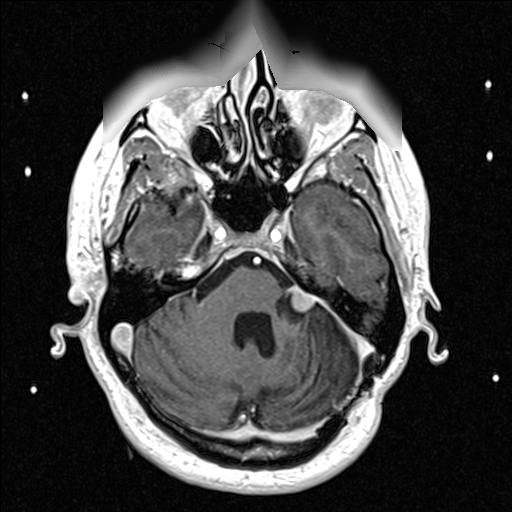
Axial MRI of the head at 1.5 T in a 51-year-old woman, acquired for Gamma Knife radiosurgery planning. The patient's right is on the left of the image.
Contrast-enhanced T1-weighted 3D gradient-echo, slice 38 of 120 (counted upward, 1.5 mm apart).
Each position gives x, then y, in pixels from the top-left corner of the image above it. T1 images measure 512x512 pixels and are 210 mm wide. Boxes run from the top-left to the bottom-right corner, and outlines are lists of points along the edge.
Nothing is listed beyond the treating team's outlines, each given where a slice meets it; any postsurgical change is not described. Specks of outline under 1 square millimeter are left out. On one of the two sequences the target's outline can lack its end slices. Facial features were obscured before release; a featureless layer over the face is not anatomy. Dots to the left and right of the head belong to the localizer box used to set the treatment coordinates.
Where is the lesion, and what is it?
Acoustic neuroma (vestibular schwannoma) on the left, outline (x=292, y=286), (x=298, y=286), (x=304, y=291), (x=309, y=294), (x=313, y=299), (x=314, y=305), (x=305, y=312), (x=298, y=311), (x=293, y=306), (x=291, y=295), (x=290, y=292), (x=290, y=289). It measures 12 x 8.8 mm on this slice (longest diameter and the width at right angles to it). The lesion enhances fairly homogeneously.
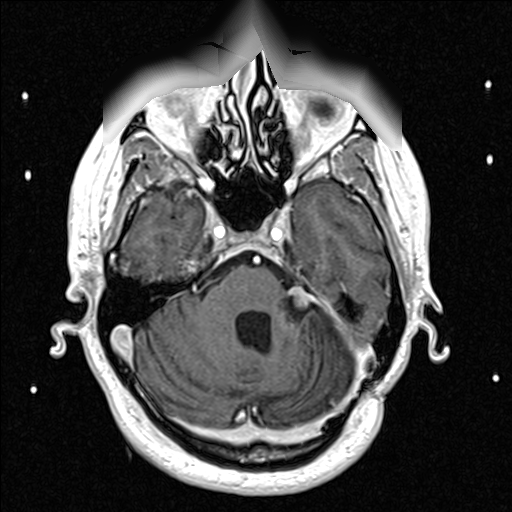
Next slice up, contrast-enhanced T1-weighted 3D gradient-echo (39 of 120).
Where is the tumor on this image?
Schwannoma, outline (x=290, y=290), (x=294, y=286), (x=302, y=287), (x=309, y=296), (x=312, y=301), (x=309, y=302), (x=306, y=308), (x=299, y=308), (x=296, y=306), (x=294, y=298), (x=290, y=294). It measures 10 x 7 mm on this slice (longest diameter and the width at right angles to it). It enhances and is brighter than brain.
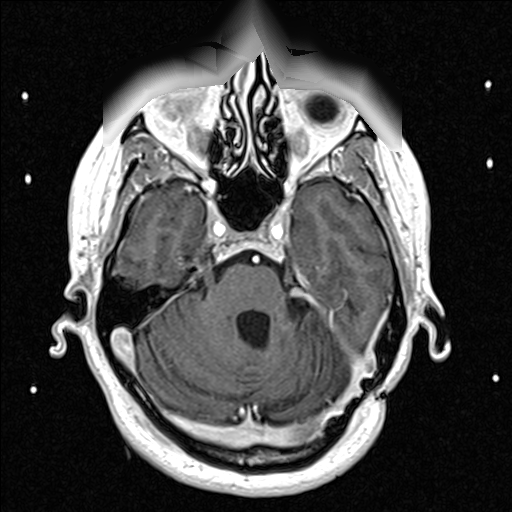
Next slice up, contrast-enhanced T1-weighted 3D gradient-echo (40 of 120).
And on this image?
Schwannoma, box x1=290, y1=287, x2=306, y2=298. It measures 6.4 x 4.1 mm on this slice (longest diameter and the width at right angles to it). It enhances and is brighter than brain.
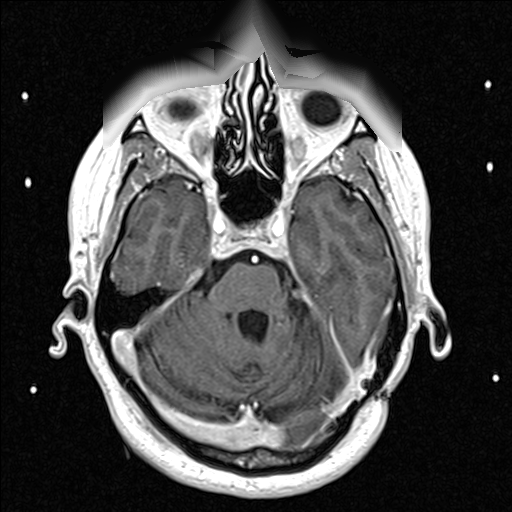
Next slice up, contrast-enhanced T1-weighted 3D gradient-echo (41 of 120).
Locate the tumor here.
Schwannoma, box x1=293, y1=291, x2=298, y2=297. It measures 2.7 x 2 mm on this slice (longest diameter and the width at right angles to it). This slice clips the upper edge of the tumor.
These levels pass through the upper part of the tumor, which is 15 mm tall in all.